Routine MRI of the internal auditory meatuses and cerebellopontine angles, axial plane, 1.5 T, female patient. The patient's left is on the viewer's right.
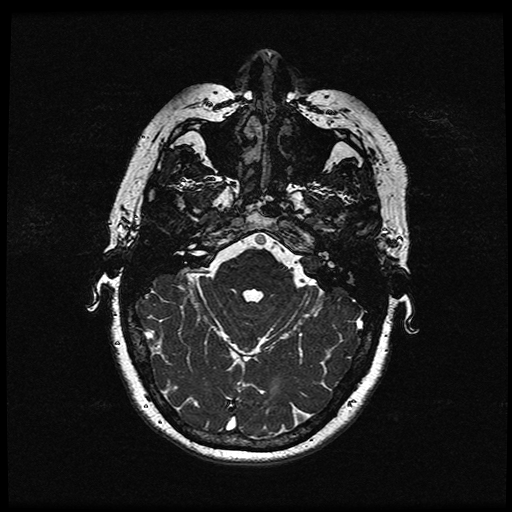
FIESTA image, slice 25/36 from the bottom; slice spacing 0.8 mm.
Findings:
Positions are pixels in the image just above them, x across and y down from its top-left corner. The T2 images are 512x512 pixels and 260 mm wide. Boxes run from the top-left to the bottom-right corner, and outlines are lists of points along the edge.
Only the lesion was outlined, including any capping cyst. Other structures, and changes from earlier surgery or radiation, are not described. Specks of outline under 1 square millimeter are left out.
On the patient's left side there is a vestibular schwannoma (acoustic neuroma): outline (301 259), (301 264), (309 272), (314 272), (314 271), (318 270), (319 266), (322 266), (322 259), (320 259), (318 257), (315 257), (315 256), (303 257), (303 259). It measures 11 x 8.6 mm on this slice (longest diameter and the width at right angles to it). Its signal is lower than that of CSF on this sequence.
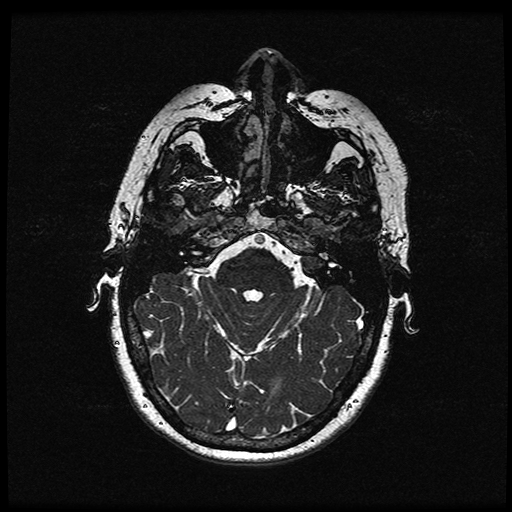
0.8 mm higher: slice 26/36.
Schwannoma, outline (302 256), (302 266), (308 272), (312 273), (312 272), (314 272), (314 270), (321 269), (324 267), (324 262), (323 261), (321 261), (319 259), (316 259), (316 258), (312 257), (311 255), (303 255). It measures 12 x 8.3 mm on this slice (longest diameter and the width at right angles to it). It is darker than the cerebrospinal fluid.
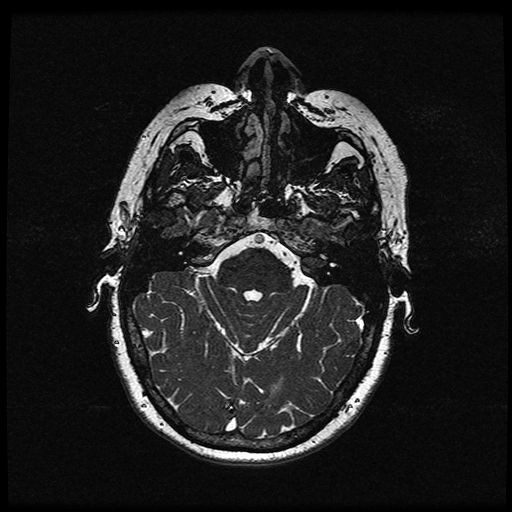
0.8 mm higher: slice 27/36.
Schwannoma, outline (301 260), (301 264), (305 264), (310 270), (319 270), (319 269), (321 269), (321 267), (324 267), (324 262), (319 259), (304 258), (303 260). It measures 12 x 6.6 mm on this slice (longest diameter and the width at right angles to it). It is darker than the cerebrospinal fluid.
Impression:
Left vestibular schwannoma (acoustic neuroma), 12 x 8.3 mm at its widest on T2, 6.4 mm craniocaudally; volume 0.25 cm³.